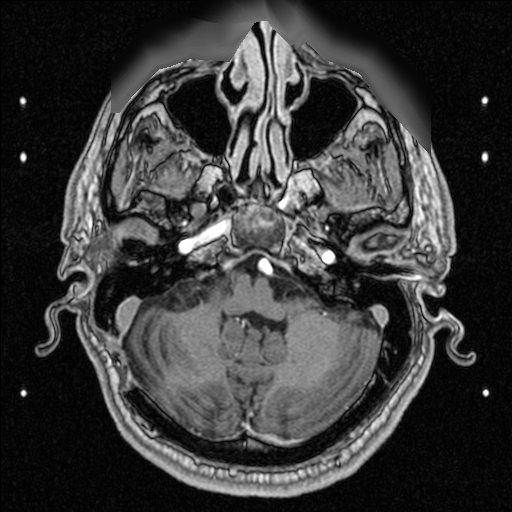
Stereotactic planning MRI (1.5 T), axial, 56-year-old male patient. Standard radiological display.
Contrast-enhanced T1-weighted MPRAGE, slice 29 of 120 (counted upward, 1.5 mm apart).
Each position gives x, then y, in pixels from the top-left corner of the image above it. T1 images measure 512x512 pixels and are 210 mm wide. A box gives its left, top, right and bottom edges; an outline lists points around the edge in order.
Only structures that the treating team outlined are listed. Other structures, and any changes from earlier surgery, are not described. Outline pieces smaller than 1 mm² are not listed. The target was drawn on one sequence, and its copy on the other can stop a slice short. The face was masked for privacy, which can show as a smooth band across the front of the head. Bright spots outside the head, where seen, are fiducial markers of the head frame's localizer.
Right acoustic neuroma (vestibular schwannoma): box [198, 272, 207, 280]. Longest in-plane diameter 4 mm, perpendicular width 2.8 mm. The tumor's outline begins on this slice and continues upward.
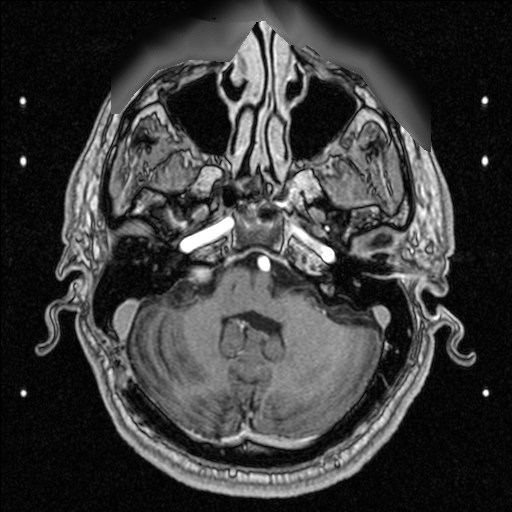
Slice 30 of 120, contrast-enhanced T1-weighted MPRAGE.
Schwannoma, outline (189, 279), (189, 277), (193, 269), (197, 267), (208, 268), (212, 271), (211, 278), (206, 283), (198, 284), (193, 283). Longest in-plane diameter 9.8 mm, perpendicular width 7.1 mm. It enhances and is brighter than brain.
These levels pass through the lower part of the tumor, which is 14 mm tall in all.